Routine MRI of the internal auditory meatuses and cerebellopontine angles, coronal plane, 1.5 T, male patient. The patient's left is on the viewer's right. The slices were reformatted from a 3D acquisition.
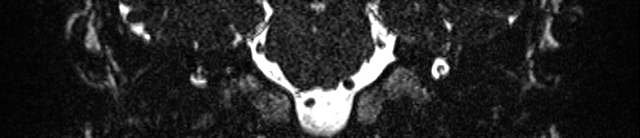
Thin-slice T2-weighted, slice 31 of 72 (counted from the front, 0.4 mm apart).
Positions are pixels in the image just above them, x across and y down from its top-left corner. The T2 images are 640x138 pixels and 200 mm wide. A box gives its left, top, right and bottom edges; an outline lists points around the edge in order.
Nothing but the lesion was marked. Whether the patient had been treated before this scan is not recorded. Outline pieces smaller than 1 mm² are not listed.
Right vestibular schwannoma: box (x1=204 y1=67 x2=226 y2=76). It measures 7 x 3.1 mm on this slice (longest diameter and the width at right angles to it).
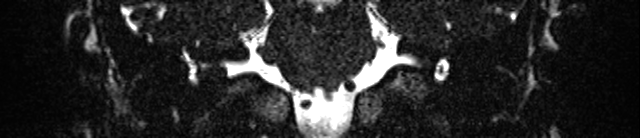
Slice 34 of 72, 1.2 mm further back.
The tumor on this image: box (x1=205 y1=63 x2=227 y2=76). It measures 7.1 x 4.9 mm on this slice (longest diameter and the width at right angles to it).
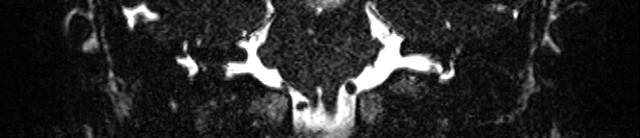
Slice 37 of 72, 1.2 mm further back.
The tumor on this image: box (x1=205 y1=62 x2=226 y2=76). It measures 7.7 x 5.6 mm on this slice (longest diameter and the width at right angles to it).
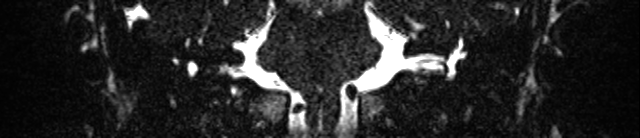
Slice 40 of 72, 1.2 mm further back.
The tumor on this image: box (x1=209 y1=65 x2=219 y2=71). It measures 3.2 x 2.5 mm on this slice (longest diameter and the width at right angles to it).
These levels pass through most of a right vestibular schwannoma that spans 5.6 mm from front to back.